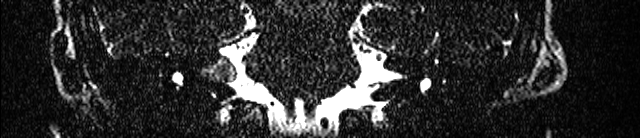
Coronal 1.5 T MRI through the temporal bones and posterior fossa of a male patient; standard radiological display. The slices were reformatted from a 3D acquisition.
Thin-slice T2-weighted, slice 69 of 136 (counted from the front, 0.4 mm apart).
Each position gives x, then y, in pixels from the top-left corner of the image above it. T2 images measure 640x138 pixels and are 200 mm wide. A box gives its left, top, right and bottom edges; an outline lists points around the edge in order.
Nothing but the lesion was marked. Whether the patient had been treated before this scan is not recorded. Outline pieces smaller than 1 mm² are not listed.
On the patient's right side there is a vestibular schwannoma: box (x1=198 y1=58 x2=237 y2=84). Longest in-plane diameter 12 mm, perpendicular width 8.5 mm. It is darker than the cerebrospinal fluid.
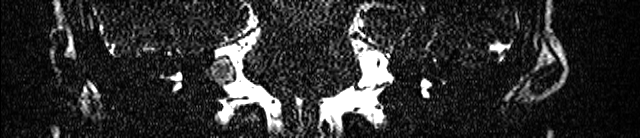
Slice 72 of 136.
Tumor: box (x1=202 y1=55 x2=236 y2=85). Longest in-plane diameter 11 mm, perpendicular width 9.8 mm. Compared with the bright fluid it appears gray.
These levels pass through the middle part of a right vestibular schwannoma that spans 11 mm from front to back.